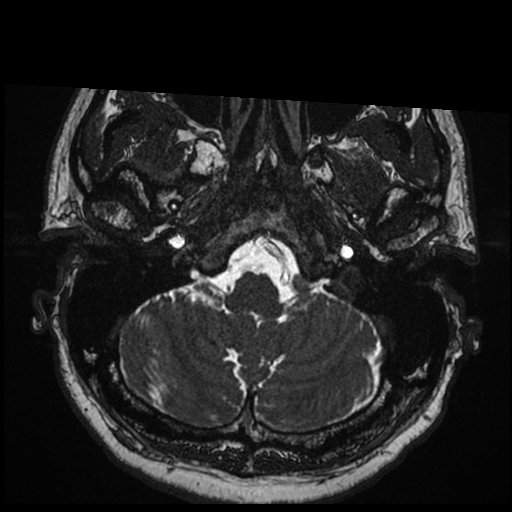
Routine MRI of the internal auditory meatuses and cerebellopontine angles, axial plane, 1.5 T, man. The patient's left is on the viewer's right.
Slice 37 of 116, FIESTA (0.5 mm spacing, numbered from below).
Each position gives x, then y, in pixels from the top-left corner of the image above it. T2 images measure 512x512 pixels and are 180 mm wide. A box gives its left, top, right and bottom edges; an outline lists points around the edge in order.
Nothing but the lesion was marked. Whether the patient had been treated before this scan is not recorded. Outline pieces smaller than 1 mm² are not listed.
Left acoustic neuroma (vestibular schwannoma): outline [294, 275], [294, 288], [298, 289], [300, 291], [300, 298], [302, 300], [309, 300], [309, 298], [310, 298], [309, 284], [302, 277], [300, 277], [298, 275]. On this slice it is 10 mm along its longest axis and 5.2 mm across. Its signal is lower than that of CSF on this sequence.
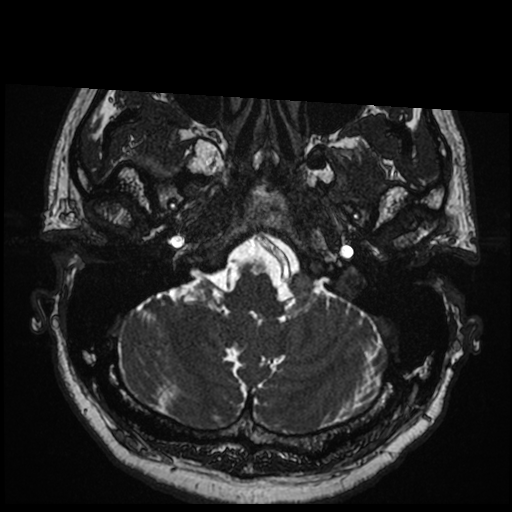
Slice 39 of 116, 1 mm higher.
Tumor: outline [294, 274], [293, 277], [290, 279], [290, 289], [293, 293], [293, 296], [297, 301], [306, 301], [312, 294], [313, 284], [312, 284], [310, 278], [307, 275], [304, 275], [302, 273]. On this slice it is 10 mm along its longest axis and 8.1 mm across. Its signal is lower than that of CSF on this sequence.
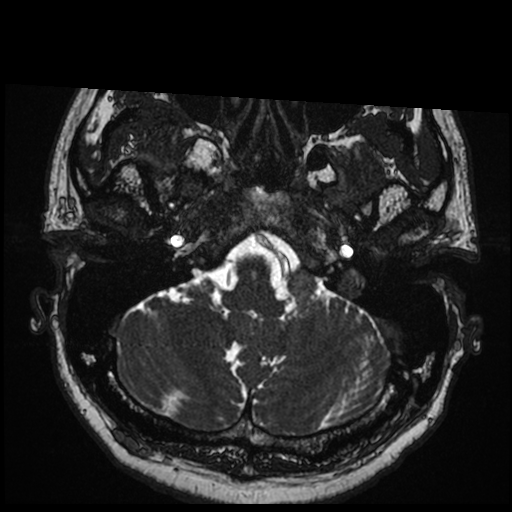
Slice 41 of 116, 1 mm higher.
Tumor: outline [298, 270], [295, 274], [289, 277], [288, 290], [290, 291], [291, 295], [294, 295], [297, 298], [297, 302], [299, 305], [305, 305], [308, 299], [311, 296], [313, 296], [314, 293], [317, 291], [317, 282], [315, 281], [315, 278], [306, 270]. On this slice it is 12 mm along its longest axis and 11 mm across.
These levels pass through the lower part of a left acoustic neuroma (vestibular schwannoma) that spans 18 mm from bottom to top.